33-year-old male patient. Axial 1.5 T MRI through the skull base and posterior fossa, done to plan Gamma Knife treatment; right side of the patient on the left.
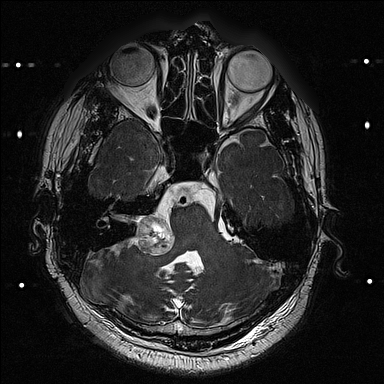
T2-weighted 3D turbo spin-echo image, slice 28/40 from the bottom; slice spacing 1.5 mm.
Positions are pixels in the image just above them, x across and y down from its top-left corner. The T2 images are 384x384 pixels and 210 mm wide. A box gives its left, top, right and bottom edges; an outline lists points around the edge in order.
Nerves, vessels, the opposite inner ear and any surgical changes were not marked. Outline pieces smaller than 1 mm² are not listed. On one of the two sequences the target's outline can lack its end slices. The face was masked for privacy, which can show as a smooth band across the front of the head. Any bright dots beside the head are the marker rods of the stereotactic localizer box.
Right vestibular schwannoma (acoustic neuroma): box (x1=135 y1=214 x2=174 y2=255). It measures 24 x 21 mm on this slice (longest diameter and the width at right angles to it).
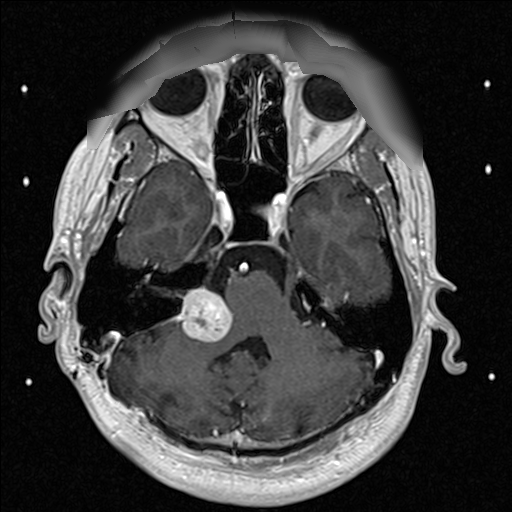
Nearly the same level, contrast-enhanced T1-weighted 3D gradient-echo, slice 37/120.
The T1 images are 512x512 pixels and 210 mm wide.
Tumor: box (x1=180 y1=288 x2=232 y2=342). It measures 24 x 21 mm on this slice (longest diameter and the width at right angles to it). It enhances and is brighter than brain.
This level passes through the middle part of a right vestibular schwannoma (acoustic neuroma) that spans 22 mm from bottom to top.